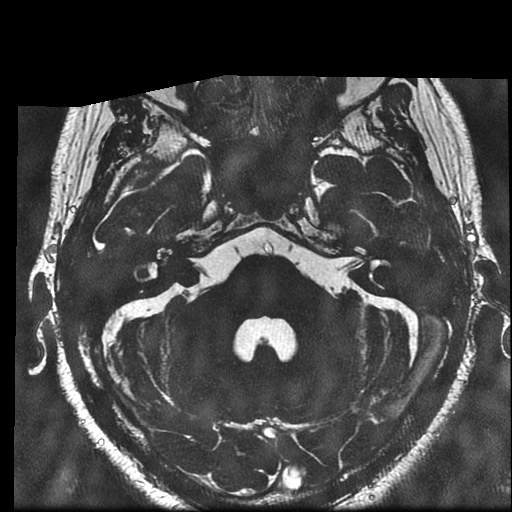
Routine clinical MRI of the inner ear region (axial, 1.5 T), male patient; right side of the patient on the left. The slices are somewhat oblique; heights and depths follow the stack.
High-resolution T2-weighted (FIESTA), slice 26 of 56 (counted upward, 0.5 mm apart).
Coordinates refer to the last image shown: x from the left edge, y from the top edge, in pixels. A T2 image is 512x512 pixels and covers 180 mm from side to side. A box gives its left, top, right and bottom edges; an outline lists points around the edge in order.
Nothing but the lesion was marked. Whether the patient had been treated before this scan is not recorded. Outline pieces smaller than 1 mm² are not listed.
On the patient's right side there is a vestibular schwannoma: outline (168,258), (166,263), (167,271), (177,283), (179,283), (183,287), (192,287), (195,286), (199,282), (200,274), (196,270), (196,268), (190,263), (190,261), (177,257). On this slice it is 14 mm along its longest axis and 8.9 mm across. Compared with the bright fluid it appears gray.
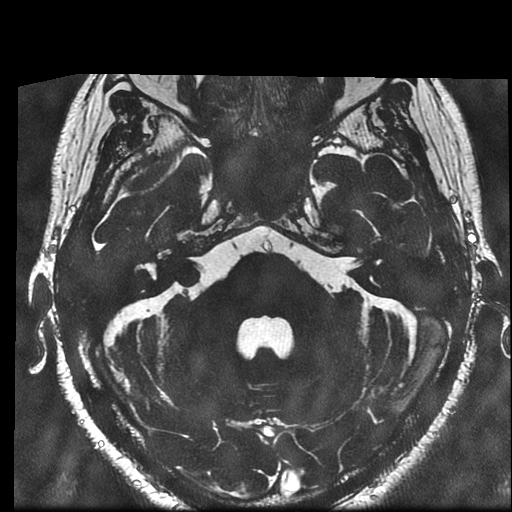
Slice 28 of 56.
Schwannoma, outline (163,261), (163,266), (182,285), (182,287), (193,287), (194,285), (198,284), (202,278), (200,270), (198,270), (194,266), (194,262), (189,260), (186,256), (167,257). On this slice it is 15 mm along its longest axis and 10 mm across.
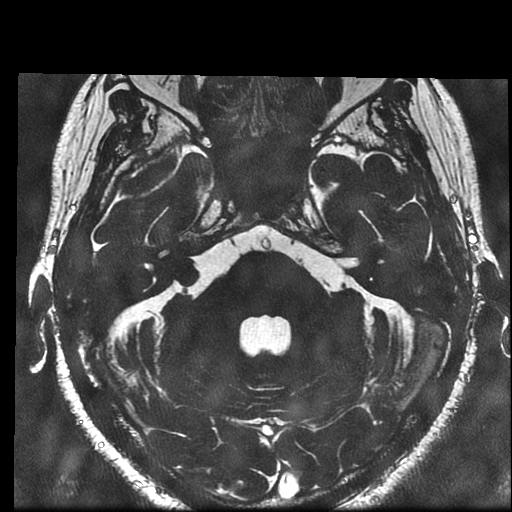
Slice 30 of 56.
Schwannoma, outline (160,262), (160,264), (168,271), (168,273), (170,273), (177,280), (177,282), (182,287), (192,287), (200,278), (200,274), (195,270), (195,264), (191,258), (185,256), (173,256), (168,257). On this slice it is 15 mm along its longest axis and 11 mm across. It is darker than the cerebrospinal fluid.
The tumor is at its widest on slice 30: 15 x 11 mm. Over all slices it is 8 mm tall, with a volume of 0.55 cm³.